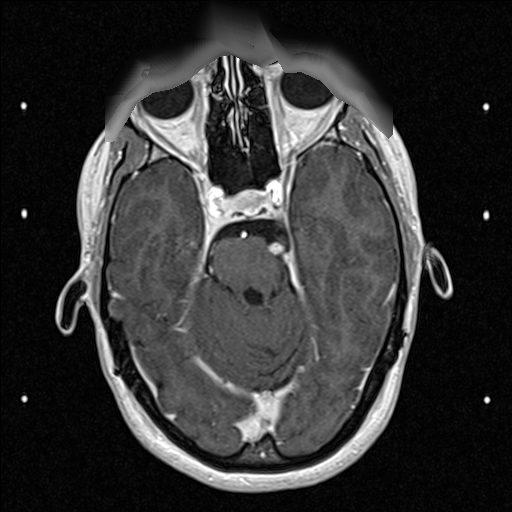
MRI through the posterior fossa, axial plane, 1.5 T. 27-year-old female patient; planning study for stereotactic radiosurgery. Anterior is up and the patient's left is on the viewer's right.
Post-gadolinium T1-weighted, slice 51 of 120 (counted upward, 1.5 mm apart).
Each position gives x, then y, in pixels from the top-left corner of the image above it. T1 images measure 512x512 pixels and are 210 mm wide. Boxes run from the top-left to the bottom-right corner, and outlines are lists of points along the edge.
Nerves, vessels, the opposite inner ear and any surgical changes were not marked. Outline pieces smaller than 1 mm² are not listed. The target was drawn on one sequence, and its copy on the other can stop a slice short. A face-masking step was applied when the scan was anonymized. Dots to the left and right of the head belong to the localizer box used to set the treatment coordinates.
There is a left-sided vestibular schwannoma, 2 parts, box x1=283, y1=253, x2=296, y2=274; box x1=268, y1=242, x2=284, y2=255. The lesion enhances fairly homogeneously.
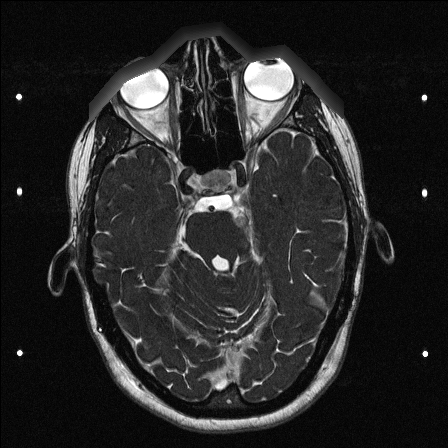
Heavily T2-weighted 3D CISS image at about the same level (slice 36 of 80).
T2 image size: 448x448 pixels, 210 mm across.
Tumor: box x1=234, y1=216, x2=247, y2=226. On this slice it is 5.9 mm along its longest axis and 4.6 mm across.
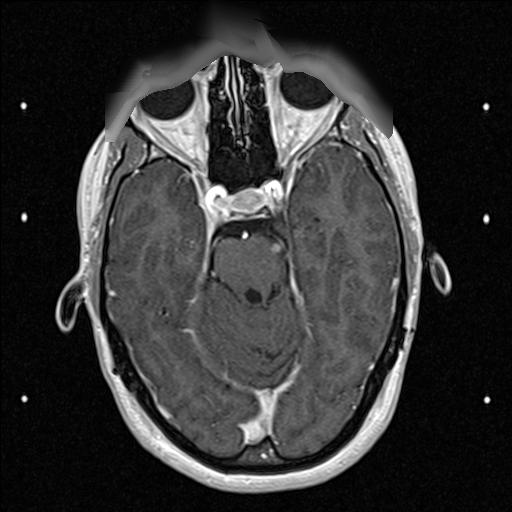
Next slice up, post-gadolinium T1-weighted (52 of 120).
Tumor: box x1=272, y1=244, x2=280, y2=251. On this slice it is 3.7 mm along its longest axis and 3.3 mm across. It is bright after contrast. The tumor's outline ends on this slice.
These levels pass through the upper part of the tumor, which is 22 mm tall in all.